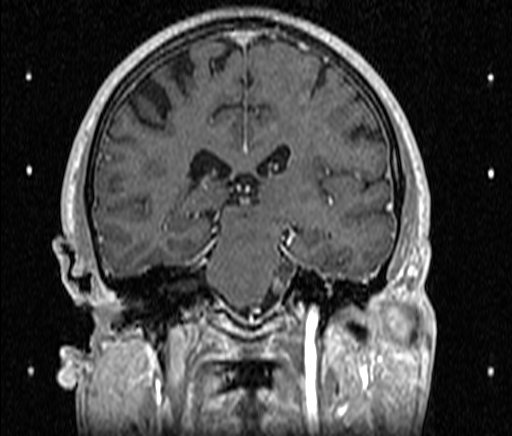
Stereotactic planning MRI (1.5 T), 62-year-old male patient, reformatted in the coronal plane from axial slices. Superior is up; the patient's left is on the viewer's right.
Post-gadolinium T1-weighted, coronal plane 1 of 3, front to back.
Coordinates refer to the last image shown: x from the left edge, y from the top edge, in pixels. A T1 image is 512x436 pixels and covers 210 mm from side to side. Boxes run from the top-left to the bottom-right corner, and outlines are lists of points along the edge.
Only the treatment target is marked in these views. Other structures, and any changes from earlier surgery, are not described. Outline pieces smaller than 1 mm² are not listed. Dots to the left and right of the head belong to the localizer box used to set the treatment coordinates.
Left vestibular schwannoma: box {"x1": 272, "y1": 258, "x2": 294, "y2": 294}. It measures 9 mm from side to side and 15 mm from top to bottom in this plane. Much of its interior does not enhance and looks cystic.
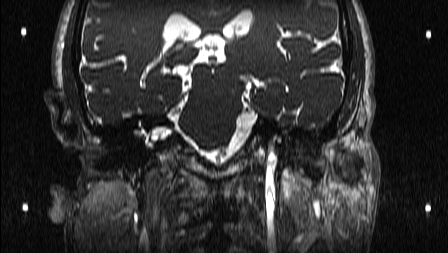
The same plane, CISS.
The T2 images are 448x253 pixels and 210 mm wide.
The tumor on this image: box {"x1": 236, "y1": 109, "x2": 256, "y2": 140}. It measures 9.4 mm from side to side and 15 mm from top to bottom in this plane.
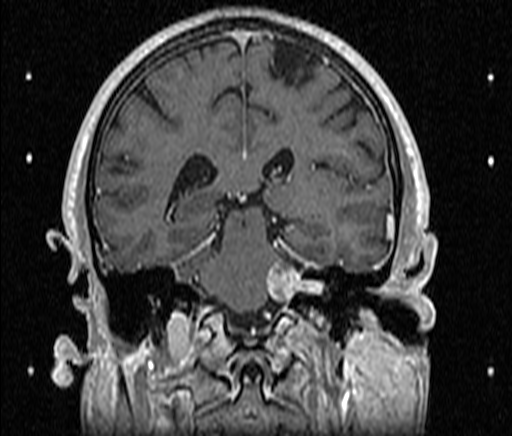
Post-gadolinium T1-weighted, coronal plane 2 of 3, front to back.
The tumor on this image: box {"x1": 267, "y1": 259, "x2": 323, "y2": 302}. It measures 23 mm from side to side and 18 mm from top to bottom in this plane. Enhancement is heterogeneous, with some poorly enhancing parts.
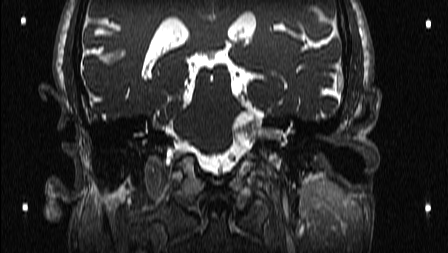
The same plane, CISS.
The tumor on this image: box {"x1": 232, "y1": 110, "x2": 281, "y2": 147}. It measures 23 mm from side to side and 17 mm from top to bottom in this plane.
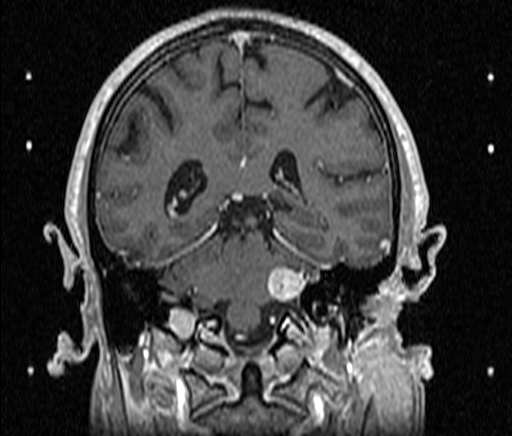
Post-gadolinium T1-weighted, coronal plane 3 of 3, front to back.
The tumor on this image: box {"x1": 268, "y1": 268, "x2": 304, "y2": 303}. It measures 15 mm from side to side and 14 mm from top to bottom in this plane. It enhances and is brighter than brain.
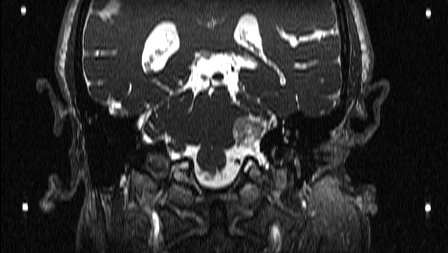
The same plane, CISS.
The tumor on this image: box {"x1": 233, "y1": 118, "x2": 264, "y2": 148}. It measures 15 mm from side to side and 14 mm from top to bottom in this plane.
From the outlines on all axial T1 slices, the tumor spans 23 mm from side to side, 20 mm from front to back and 20 mm from bottom to top; its volume is 2.6 cm³.